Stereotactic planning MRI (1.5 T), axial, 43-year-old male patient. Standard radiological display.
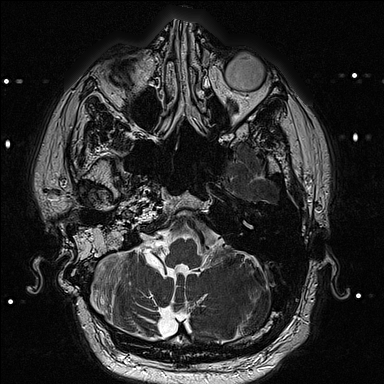
Thin-slice T2-weighted TSE, slice 15 of 40 (counted upward, 1.5 mm apart).
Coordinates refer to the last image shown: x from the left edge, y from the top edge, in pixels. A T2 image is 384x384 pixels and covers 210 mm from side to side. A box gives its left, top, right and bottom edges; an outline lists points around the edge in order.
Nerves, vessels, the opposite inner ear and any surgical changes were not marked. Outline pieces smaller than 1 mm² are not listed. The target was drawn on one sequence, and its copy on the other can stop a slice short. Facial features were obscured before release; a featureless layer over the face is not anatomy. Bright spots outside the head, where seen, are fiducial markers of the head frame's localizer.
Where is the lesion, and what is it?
On the patient's right side there is an acoustic neuroma (vestibular schwannoma): box left=153, top=232, right=164, bottom=240. It measures 6 x 4.2 mm on this slice (longest diameter and the width at right angles to it).
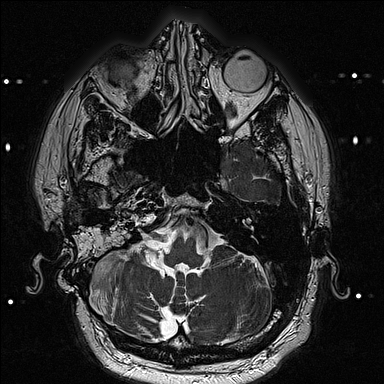
Thin-slice T2-weighted TSE, one slice higher (16/40).
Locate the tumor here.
Tumor: outline [168, 236], [167, 240], [165, 242], [146, 239], [148, 234], [155, 231]. It measures 12 x 6.6 mm on this slice (longest diameter and the width at right angles to it). It is darker than the cerebrospinal fluid.
These levels pass through the lower part of a right acoustic neuroma (vestibular schwannoma) that spans 24 mm from bottom to top.